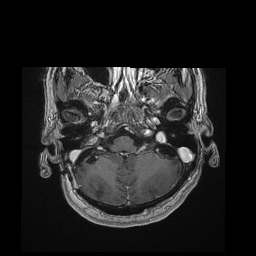
Axial MRI of the internal auditory canals at 1.5 T in a female patient, from routine clinical care. The patient's right is on the left of the image.
Slice 37 of 116, post-gadolinium T1-weighted (1.5 mm spacing, numbered from below).
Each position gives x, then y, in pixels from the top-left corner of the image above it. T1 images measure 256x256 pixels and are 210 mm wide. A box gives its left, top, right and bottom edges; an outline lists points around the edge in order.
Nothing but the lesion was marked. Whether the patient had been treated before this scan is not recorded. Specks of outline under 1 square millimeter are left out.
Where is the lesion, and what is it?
Vestibular schwannoma (acoustic neuroma) on the right, box [87, 137, 97, 145]. It measures 10 x 6.9 mm on this slice (longest diameter and the width at right angles to it). It enhances and is brighter than brain. This is the lowest slice with a tumor outline.
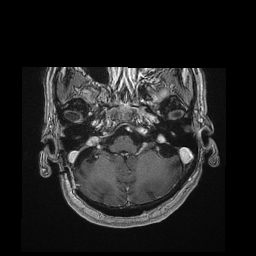
Slice 38 of 116.
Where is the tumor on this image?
The tumor on this image: box [86, 136, 99, 146]. It measures 12 x 8.7 mm on this slice (longest diameter and the width at right angles to it).
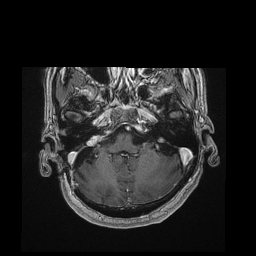
Slice 39 of 116.
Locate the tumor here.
The tumor on this image: box [86, 135, 104, 146]. It measures 16 x 8.7 mm on this slice (longest diameter and the width at right angles to it).
These levels pass through the lower part of the tumor, which is 15 mm tall in all.